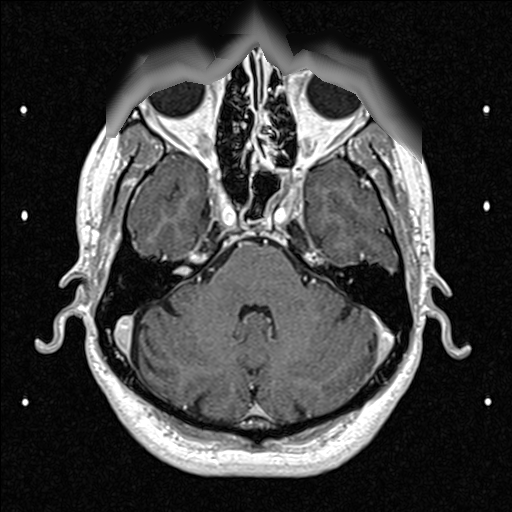
Axial MRI of the head at 1.5 T in a 46-year-old male patient, acquired for Gamma Knife radiosurgery planning. The patient's right is on the left of the image.
Post-gadolinium T1-weighted image, slice 59/160 from the bottom; slice spacing 1 mm.
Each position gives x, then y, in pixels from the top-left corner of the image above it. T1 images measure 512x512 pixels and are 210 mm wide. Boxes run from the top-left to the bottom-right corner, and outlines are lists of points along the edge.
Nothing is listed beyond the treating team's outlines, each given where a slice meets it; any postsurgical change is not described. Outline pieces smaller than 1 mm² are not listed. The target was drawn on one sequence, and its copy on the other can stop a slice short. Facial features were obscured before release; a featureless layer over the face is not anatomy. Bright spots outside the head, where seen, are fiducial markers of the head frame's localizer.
There is a right-sided vestibular schwannoma, box {"left": 173, "top": 266, "right": 192, "bottom": 276}. On this slice it is 7.5 mm along its longest axis and 4.1 mm across. It is bright after contrast.
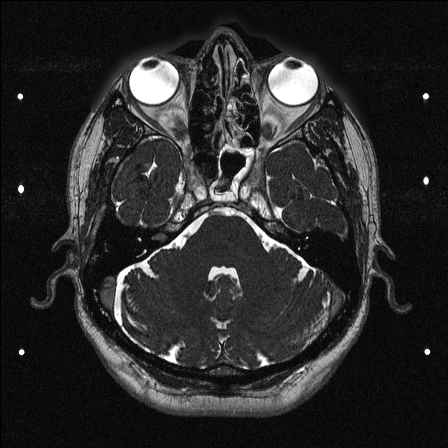
The matching high-resolution T2-weighted (CISS) slice (19 of 80).
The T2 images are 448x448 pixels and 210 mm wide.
Schwannoma, box {"left": 152, "top": 233, "right": 168, "bottom": 241}. On this slice it is 7.5 mm along its longest axis and 4 mm across.
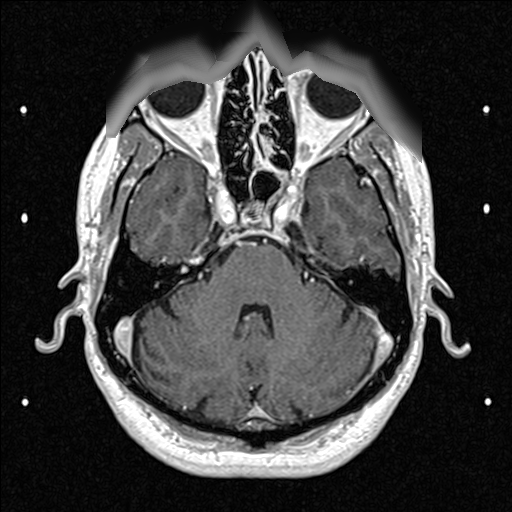
Slice 60 of 160, post-gadolinium T1-weighted.
Schwannoma, box {"left": 181, "top": 266, "right": 188, "bottom": 273}. On this slice it is 3.3 mm along its longest axis and 2.9 mm across. This is the highest slice with a tumor outline.
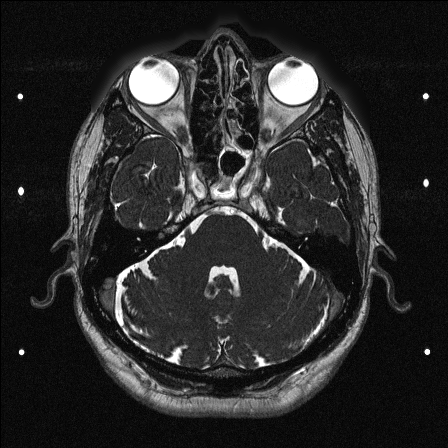
The matching high-resolution T2-weighted (CISS) slice (20 of 80).
Schwannoma, box {"left": 158, "top": 233, "right": 164, "bottom": 239}. On this slice it is 3.2 mm along its longest axis and 3 mm across.
These levels pass through the upper part of the tumor, which is 9 mm tall in all.